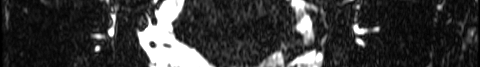
Coronal MRI of the internal auditory canals at 3 T in a man, from routine clinical care. The patient's right is on the left of the image.
Slice 57 of 85, T2-weighted (0.3 mm spacing, numbered from anterior to posterior).
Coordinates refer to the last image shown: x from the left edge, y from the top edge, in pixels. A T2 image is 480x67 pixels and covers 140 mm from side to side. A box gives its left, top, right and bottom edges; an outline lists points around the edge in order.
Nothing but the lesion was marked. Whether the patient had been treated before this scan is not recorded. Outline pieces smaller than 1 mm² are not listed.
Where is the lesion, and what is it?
On the patient's left side there is a vestibular schwannoma (acoustic neuroma): outline (325, 11), (306, 11), (314, 23), (315, 35), (313, 40), (308, 44), (303, 35), (291, 32), (290, 38), (286, 41), (284, 62), (293, 60), (310, 50), (321, 49), (323, 37), (330, 34), (323, 23), (324, 18), (326, 18). Longest in-plane diameter 19 mm, perpendicular width 10 mm. Compared with the bright fluid it appears gray.
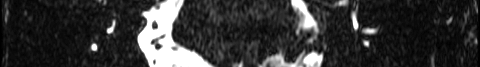
1.2 mm further back: slice 61/85.
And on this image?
Schwannoma, outline (331, 11), (308, 6), (307, 9), (318, 21), (321, 36), (314, 39), (312, 33), (293, 35), (292, 41), (285, 45), (286, 56), (283, 62), (293, 62), (301, 53), (324, 47), (322, 36), (327, 35), (328, 31), (320, 21), (330, 17). Longest in-plane diameter 20 mm, perpendicular width 12 mm. It is darker than the cerebrospinal fluid.
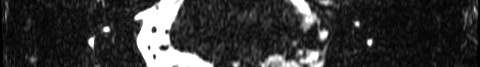
1.2 mm further back: slice 65/85.
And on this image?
Schwannoma, 2 parts, outline (315, 24), (308, 30), (303, 31), (300, 35), (298, 35), (298, 41), (296, 43), (289, 45), (289, 50), (285, 57), (286, 61), (294, 60), (297, 53), (303, 49), (323, 49), (323, 47), (325, 46), (325, 42), (318, 37), (318, 28); box [310, 5, 334, 19].
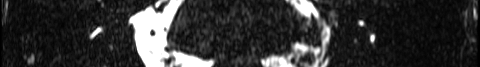
1.2 mm further back: slice 69/85.
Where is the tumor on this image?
Schwannoma, 2 parts, box [301, 23, 323, 47]; box [317, 8, 339, 18].
The tumor is at its largest in this plane on slice 61: 20 x 12 mm. Over all slices it spans 14 mm from front to back, with a volume of 0.50 cm³.